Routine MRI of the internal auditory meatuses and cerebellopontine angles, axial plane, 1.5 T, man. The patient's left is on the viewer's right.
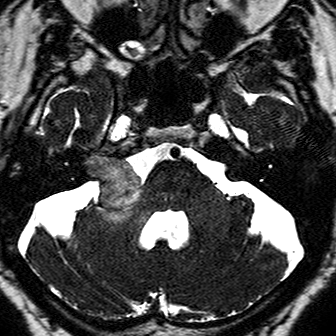
High-resolution T2-weighted (DRIVE), slice 25 of 40 (counted upward, 0.7 mm apart).
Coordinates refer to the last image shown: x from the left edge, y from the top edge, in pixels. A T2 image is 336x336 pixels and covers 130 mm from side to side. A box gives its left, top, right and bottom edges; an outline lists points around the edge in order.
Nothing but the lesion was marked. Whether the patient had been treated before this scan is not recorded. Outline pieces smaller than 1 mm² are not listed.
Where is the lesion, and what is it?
There is a right-sided vestibular schwannoma, outline (84 159), (87 174), (100 182), (97 206), (102 210), (122 212), (143 200), (140 179), (128 162), (103 156), (92 156). On this slice it is 28 mm along its longest axis and 21 mm across. Compared with the bright fluid it appears gray.
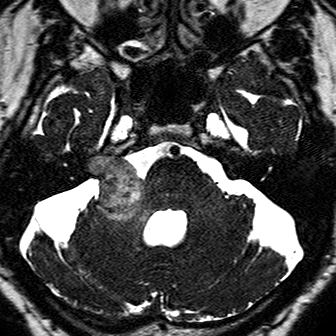
Slice 27 of 40, 1.4 mm higher.
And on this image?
Tumor: outline (84 160), (83 171), (99 179), (97 204), (101 210), (118 214), (140 205), (145 195), (144 179), (137 177), (136 171), (127 161), (114 156), (91 156). On this slice it is 28 mm along its longest axis and 21 mm across. Its signal is lower than that of CSF on this sequence.
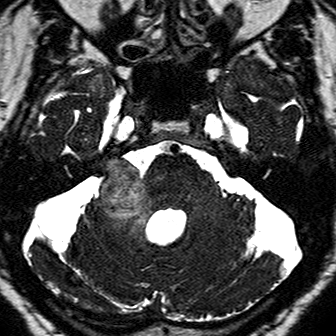
Slice 29 of 40, 1.4 mm higher.
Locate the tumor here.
Tumor: outline (97 161), (92 165), (92 168), (105 174), (99 188), (100 206), (113 213), (128 214), (147 199), (147 191), (141 181), (139 170), (129 161), (119 156). On this slice it is 25 mm along its longest axis and 21 mm across.
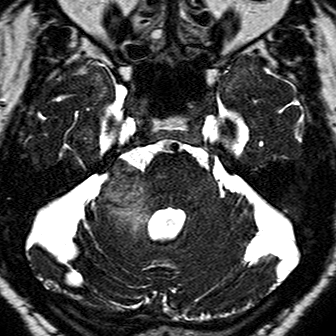
Slice 31 of 40, 1.4 mm higher.
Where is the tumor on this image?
Tumor: outline (117 158), (113 164), (110 179), (103 184), (100 194), (117 207), (127 209), (136 208), (146 195), (140 180), (139 169), (134 168), (122 158). On this slice it is 21 mm along its longest axis and 18 mm across.
These levels pass through the middle part of the tumor, which is 19 mm tall in all.